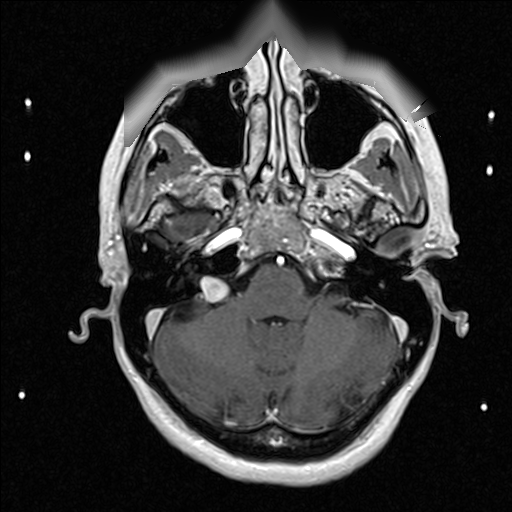
Axial MRI of the head at 1.5 T in a 54-year-old woman, acquired for Gamma Knife radiosurgery planning. The patient's right is on the left of the image.
Contrast-enhanced T1-weighted 3D gradient-echo, slice 29 of 120 (counted upward, 1.5 mm apart).
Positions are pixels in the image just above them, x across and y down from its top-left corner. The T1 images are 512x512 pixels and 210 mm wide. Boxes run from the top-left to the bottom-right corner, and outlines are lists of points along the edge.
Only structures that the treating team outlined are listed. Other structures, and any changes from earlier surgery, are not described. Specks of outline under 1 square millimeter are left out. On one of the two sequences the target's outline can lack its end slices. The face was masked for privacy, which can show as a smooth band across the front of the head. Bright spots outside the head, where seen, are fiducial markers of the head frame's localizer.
Acoustic neuroma (vestibular schwannoma) on the right, outline (227 296), (220 301), (214 303), (208 302), (203 295), (200 287), (201 280), (204 276), (211 277), (221 280), (227 285), (229 288). It measures 13 x 10 mm on this slice (longest diameter and the width at right angles to it). It enhances strongly and fairly evenly.
Right cochlea: 2 parts, box {"x1": 185, "y1": 263, "x2": 190, "y2": 273}; box {"x1": 193, "y1": 265, "x2": 198, "y2": 269}.
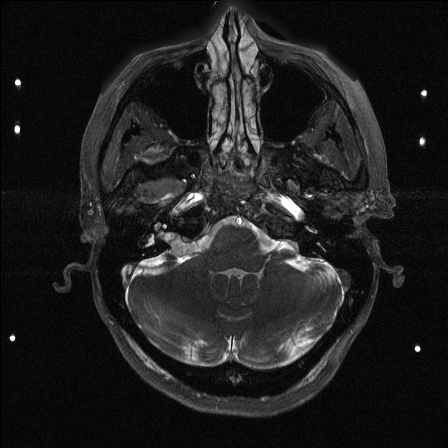
Nearly the same level, high-resolution T2-weighted (CISS), slice 6/80.
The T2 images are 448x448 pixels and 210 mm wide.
The tumor on this image: outline (192 251), (186 256), (181 258), (176 257), (172 251), (169 244), (170 237), (172 235), (179 235), (187 238), (192 242), (194 245). It measures 12 x 10 mm on this slice (longest diameter and the width at right angles to it). Compared with the bright fluid it appears gray.
Right cochlea: 2 parts, box {"x1": 155, "y1": 223, "x2": 160, "y2": 231}; box {"x1": 163, "y1": 224, "x2": 167, "y2": 228}.
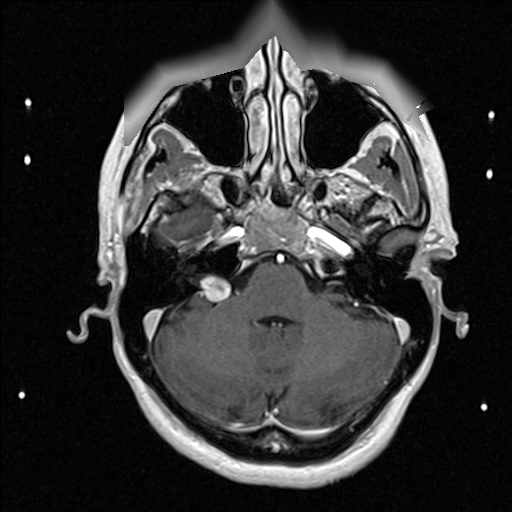
Slice 30 of 120, contrast-enhanced T1-weighted 3D gradient-echo.
The tumor on this image: outline (200 284), (201 280), (209 276), (214 277), (217 280), (229 284), (231 288), (231 293), (228 298), (221 302), (211 301), (206 298). It measures 13 x 9.9 mm on this slice (longest diameter and the width at right angles to it). It is bright after contrast.
Right cochlea: box {"x1": 185, "y1": 264, "x2": 197, "y2": 273}.
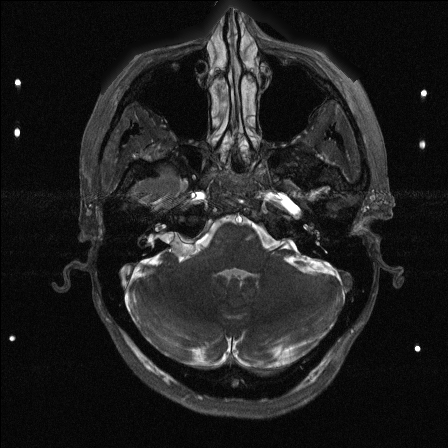
Nearly the same level, high-resolution T2-weighted (CISS), slice 7/80.
The tumor on this image: outline (194 252), (190 255), (186 257), (177 256), (174 253), (169 243), (169 238), (176 234), (181 235), (183 237), (194 241), (196 245). It measures 13 x 9.9 mm on this slice (longest diameter and the width at right angles to it).
Right cochlea: box {"x1": 155, "y1": 223, "x2": 166, "y2": 231}.
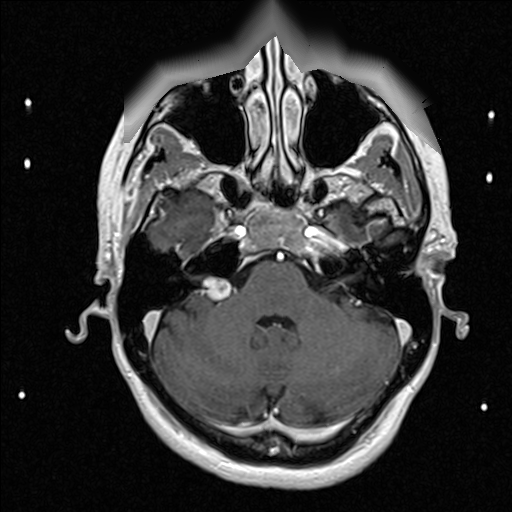
Slice 31 of 120, contrast-enhanced T1-weighted 3D gradient-echo.
The tumor on this image: outline (203 285), (204 280), (209 277), (226 280), (230 283), (232 288), (229 297), (220 300), (213 300), (208 296), (207 291), (208 289), (207 288). It measures 12 x 9.8 mm on this slice (longest diameter and the width at right angles to it).
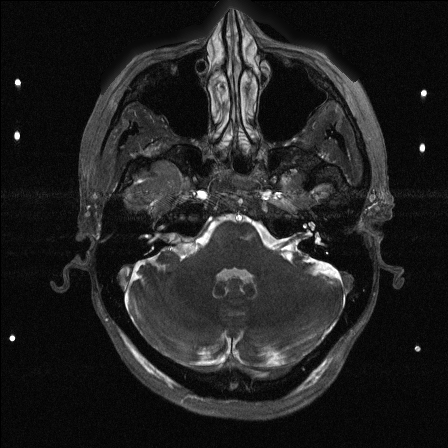
Nearly the same level, high-resolution T2-weighted (CISS), slice 8/80.
The tumor on this image: outline (194 252), (186 255), (179 255), (175 251), (174 247), (175 246), (171 242), (171 238), (177 235), (191 238), (195 240), (197 245). It measures 12 x 9.8 mm on this slice (longest diameter and the width at right angles to it).
Right cochlea: box {"x1": 157, "y1": 225, "x2": 164, "y2": 230}.
Largest axial size 13 x 9.9 mm, craniocaudal extent 10 mm, volume 0.64 cm³ (from the T1 outlines on all slices).
The shortest distance from the tumor to the cochlea, over all slices, is 4.2 mm.